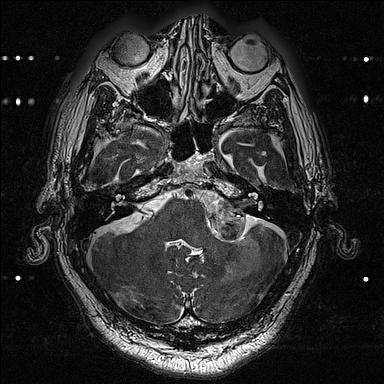
84-year-old man. Axial 1.5 T MRI through the skull base and posterior fossa, done to plan Gamma Knife treatment; right side of the patient on the left.
High-resolution T2-weighted image, slice 19/40 from the bottom; slice spacing 1.5 mm.
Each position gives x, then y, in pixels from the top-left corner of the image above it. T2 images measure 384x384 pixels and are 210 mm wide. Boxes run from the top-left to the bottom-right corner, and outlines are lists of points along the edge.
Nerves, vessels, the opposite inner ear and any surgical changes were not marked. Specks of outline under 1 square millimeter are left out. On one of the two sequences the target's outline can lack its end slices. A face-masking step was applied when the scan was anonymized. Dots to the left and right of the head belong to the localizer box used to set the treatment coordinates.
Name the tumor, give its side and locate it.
Acoustic neuroma (vestibular schwannoma) on the left, outline (255,201), (255,204), (244,209), (246,220), (242,235), (238,240), (233,242), (224,241), (212,233), (206,219), (207,210), (214,202), (222,198), (232,200), (251,198). On this slice it is 30 mm along its longest axis and 25 mm across.
This level passes through the middle part of the tumor, which is 30 mm tall in all.